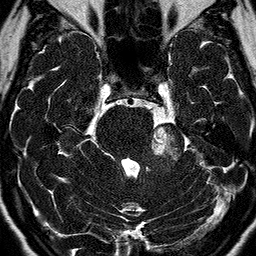
Routine clinical MRI of the inner ear region (axial, 1.5 T), woman; right side of the patient on the left.
T2-weighted 3D DRIVE, slice 27 of 40 (counted upward, 0.7 mm apart).
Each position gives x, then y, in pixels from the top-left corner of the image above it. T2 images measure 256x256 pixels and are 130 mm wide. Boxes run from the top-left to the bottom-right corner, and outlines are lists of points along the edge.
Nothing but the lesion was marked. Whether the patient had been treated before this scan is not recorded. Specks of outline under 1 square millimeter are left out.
On the patient's left side there is a vestibular schwannoma: box {"x1": 150, "y1": 123, "x2": 184, "y2": 162}. It measures 21 x 18 mm on this slice (longest diameter and the width at right angles to it).
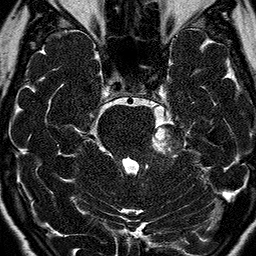
Slice 29 of 40.
Schwannoma, box {"x1": 152, "y1": 123, "x2": 185, "y2": 158}. It measures 19 x 19 mm on this slice (longest diameter and the width at right angles to it).
These levels pass through the upper part of the tumor, which is 21 mm tall in all.